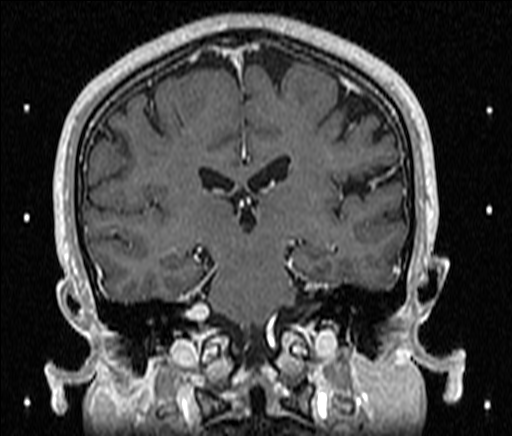
Coronal reformats of a 1.5 T MRI of the head in a 58-year-old male patient, acquired in the axial plane for Gamma Knife radiosurgery planning. The head is up and the patient's right is on the left of the image.
Contrast-enhanced T1-weighted 3D gradient-echo, coronal plane.
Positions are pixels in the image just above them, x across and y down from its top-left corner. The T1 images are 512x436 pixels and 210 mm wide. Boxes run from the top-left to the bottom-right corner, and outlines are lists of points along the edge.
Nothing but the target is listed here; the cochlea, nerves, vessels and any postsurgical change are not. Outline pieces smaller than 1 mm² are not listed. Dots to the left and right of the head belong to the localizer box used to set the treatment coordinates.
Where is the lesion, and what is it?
Right vestibular schwannoma (acoustic neuroma): box [185, 302, 209, 324]. Transverse 9.8 mm, craniocaudal 9 mm in this plane. It enhances strongly and fairly evenly.
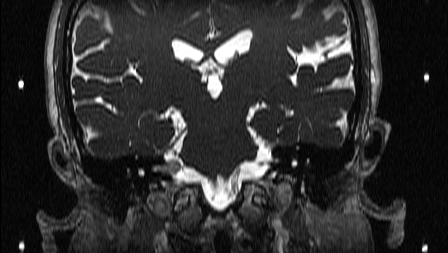
Heavily T2-weighted 3D CISS, same coronal plane.
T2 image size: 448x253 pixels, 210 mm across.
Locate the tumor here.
Tumor: box [160, 158, 181, 177]. Transverse 9.8 mm, craniocaudal 8.9 mm in this plane. It is darker than the cerebrospinal fluid.
Overall extent on T1: 10 mm transverse, 12 mm anteroposterior, 9 mm craniocaudal. Volume 0.41 cm³.